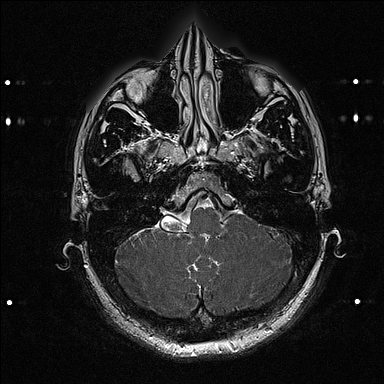
MRI through the posterior fossa, axial plane, 1.5 T. 39-year-old woman; planning study for stereotactic radiosurgery. Anterior is up and the patient's left is on the viewer's right.
Slice 12 of 40, high-resolution T2-weighted (1.5 mm spacing, numbered from below).
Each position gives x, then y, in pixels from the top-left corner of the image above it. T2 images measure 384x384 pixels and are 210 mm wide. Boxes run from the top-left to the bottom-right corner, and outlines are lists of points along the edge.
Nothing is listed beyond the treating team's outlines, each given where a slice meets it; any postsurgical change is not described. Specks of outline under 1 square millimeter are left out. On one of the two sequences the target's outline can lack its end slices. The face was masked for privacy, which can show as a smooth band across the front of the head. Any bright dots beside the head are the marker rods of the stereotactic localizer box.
On the patient's right side there is a vestibular schwannoma: outline (181,230), (175,231), (169,230), (163,227), (163,224), (164,222), (172,221), (180,226). It measures 10 x 4.9 mm on this slice (longest diameter and the width at right angles to it).
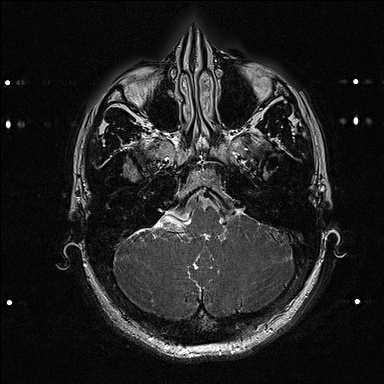
Next slice up, high-resolution T2-weighted (13 of 40).
The tumor on this image: outline (179,230), (173,231), (168,230), (162,227), (161,224), (163,220), (168,220), (172,222), (179,227). It measures 10 x 5.3 mm on this slice (longest diameter and the width at right angles to it).
These levels pass through the lower part of the tumor, which is 27 mm tall in all.